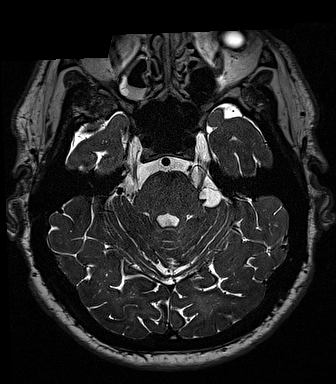
Axial MRI of the internal auditory canals at 3 T in a male patient, from routine clinical care. The patient's right is on the left of the image.
Slice 44 of 60, heavily T2-weighted (0.5 mm spacing, numbered from below).
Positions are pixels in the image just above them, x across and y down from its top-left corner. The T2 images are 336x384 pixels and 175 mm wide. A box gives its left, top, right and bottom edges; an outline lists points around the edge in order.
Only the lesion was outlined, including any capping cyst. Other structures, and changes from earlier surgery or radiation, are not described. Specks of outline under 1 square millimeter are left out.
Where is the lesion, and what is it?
Acoustic neuroma (vestibular schwannoma) on the left, 2 parts, outline (x=207, y=183), (x=204, y=186), (x=204, y=188), (x=199, y=192), (x=199, y=198), (x=200, y=198), (x=200, y=202), (x=203, y=205), (x=205, y=205), (x=207, y=208), (x=212, y=208), (x=213, y=206), (x=217, y=206), (x=219, y=203), (x=222, y=202), (x=221, y=193), (x=219, y=192), (x=218, y=188), (x=213, y=183); box x1=192, y1=170, x2=198, y2=186.
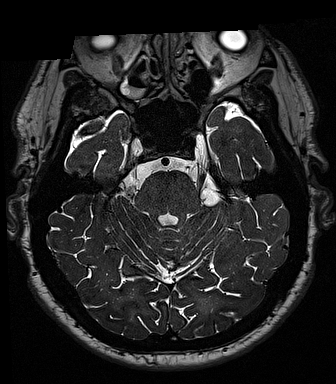
1 mm higher: slice 46/60.
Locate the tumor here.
Schwannoma, 2 parts, outline (x=208, y=184), (x=206, y=186), (x=206, y=188), (x=203, y=190), (x=203, y=192), (x=200, y=194), (x=200, y=198), (x=204, y=200), (x=205, y=205), (x=213, y=206), (x=218, y=202), (x=218, y=197), (x=216, y=196), (x=216, y=193), (x=214, y=192), (x=214, y=187), (x=211, y=184); box x1=192, y1=170, x2=197, y2=184.
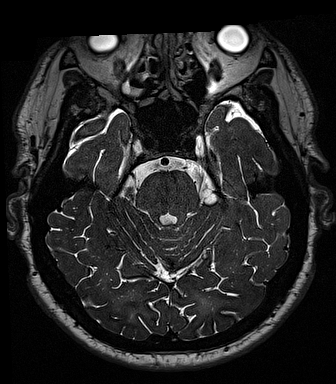
1 mm higher: slice 48/60.
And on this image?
Schwannoma, outline (x=203, y=189), (x=202, y=190), (x=202, y=196), (x=205, y=197), (x=205, y=204), (x=206, y=205), (x=215, y=204), (x=216, y=199), (x=217, y=199), (x=217, y=195), (x=214, y=193), (x=214, y=190), (x=211, y=188). On this slice it is 9.9 mm along its longest axis and 8.1 mm across.
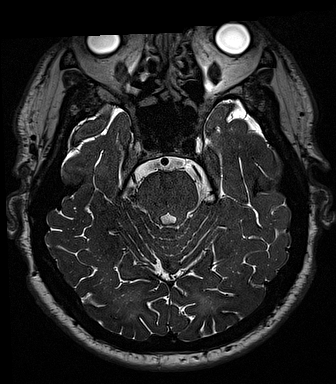
1 mm higher: slice 50/60.
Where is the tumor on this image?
Schwannoma, box x1=205, y1=193, x2=215, y2=203. On this slice it is 6.6 mm along its longest axis and 4.5 mm across.
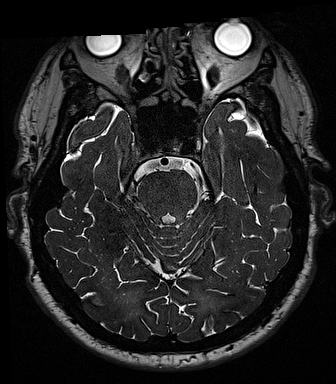
1 mm higher: slice 52/60.
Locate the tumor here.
Schwannoma, box x1=205, y1=194, x2=212, y2=202. On this slice it is 4.4 mm along its longest axis and 3.7 mm across. This slice clips the upper edge of the tumor.
These levels pass through the upper part of the tumor, which is 20 mm tall in all.